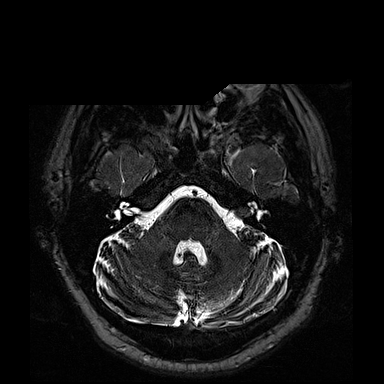
Routine MRI of the internal auditory meatuses and cerebellopontine angles, axial plane, 3 T, man. The patient's left is on the viewer's right.
High-resolution T2-weighted (SPACE) image, slice 26/56 from the bottom; slice spacing 0.6 mm.
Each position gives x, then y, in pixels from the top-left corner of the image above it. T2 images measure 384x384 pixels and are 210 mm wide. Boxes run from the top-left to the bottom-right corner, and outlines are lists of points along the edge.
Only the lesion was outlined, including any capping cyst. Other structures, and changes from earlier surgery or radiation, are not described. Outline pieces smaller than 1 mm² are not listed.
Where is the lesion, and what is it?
Vestibular schwannoma on the left, outline [235,211], [235,215], [239,216], [240,218], [247,218], [247,217], [251,216], [251,211], [250,211], [249,207], [239,206], [238,209]. Longest in-plane diameter 9.1 mm, perpendicular width 7.1 mm. Compared with the bright fluid it appears gray.
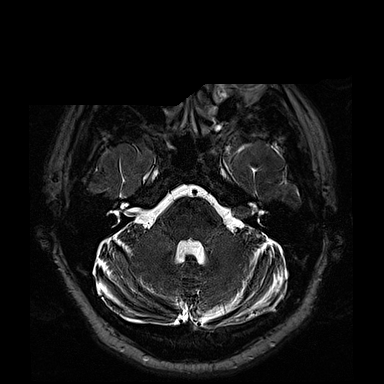
1.1 mm higher: slice 28/56.
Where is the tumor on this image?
Schwannoma, outline [231,210], [231,215], [237,219], [246,218], [251,214], [251,209], [246,206], [243,206], [243,205], [235,206]. Longest in-plane diameter 11 mm, perpendicular width 8 mm. Compared with the bright fluid it appears gray.
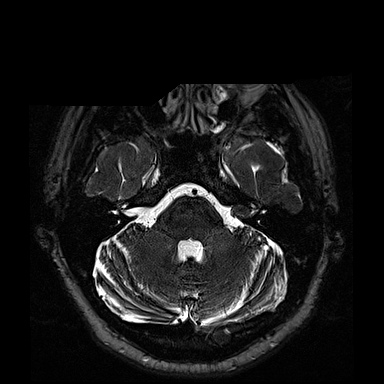
1.1 mm higher: slice 30/56.
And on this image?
Schwannoma, outline [231,209], [231,214], [234,216], [236,215], [236,216], [240,216], [240,217], [246,217], [247,215], [250,214], [250,209], [244,205], [236,205], [236,206], [232,207], [232,209]. Longest in-plane diameter 11 mm, perpendicular width 7.1 mm. It is darker than the cerebrospinal fluid.
Left vestibular schwannoma, 11 x 8 mm at its widest on T2, 8.2 mm craniocaudally; volume 0.34 cm³.